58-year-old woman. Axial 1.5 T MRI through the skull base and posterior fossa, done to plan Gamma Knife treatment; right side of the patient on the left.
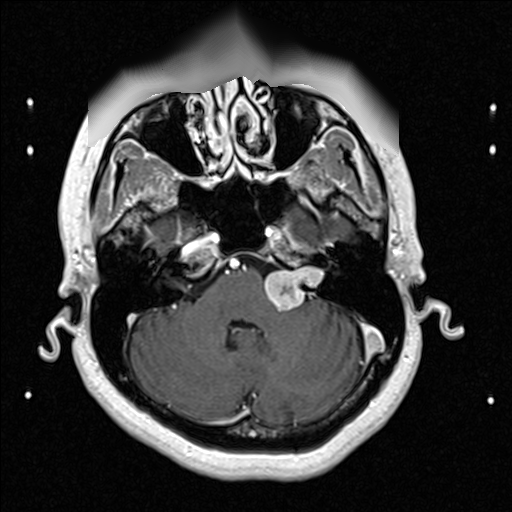
T1-weighted with contrast image, slice 31/120 from the bottom; slice spacing 1.5 mm.
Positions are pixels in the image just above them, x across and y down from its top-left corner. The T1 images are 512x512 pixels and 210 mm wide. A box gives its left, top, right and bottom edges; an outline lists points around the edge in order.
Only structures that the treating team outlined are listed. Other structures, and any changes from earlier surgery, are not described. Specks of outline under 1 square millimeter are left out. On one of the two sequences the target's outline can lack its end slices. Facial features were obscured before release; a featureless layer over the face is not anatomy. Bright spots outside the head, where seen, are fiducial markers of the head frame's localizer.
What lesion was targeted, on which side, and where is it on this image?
Vestibular schwannoma (acoustic neuroma) on the left, outline [325, 274], [316, 288], [309, 287], [302, 282], [300, 283], [299, 288], [305, 294], [304, 302], [299, 307], [290, 310], [278, 308], [267, 298], [265, 292], [264, 281], [266, 277], [275, 271], [282, 270], [293, 271], [304, 266], [323, 270]. On this slice it is 26 mm along its longest axis and 18 mm across. It enhances and is brighter than brain.
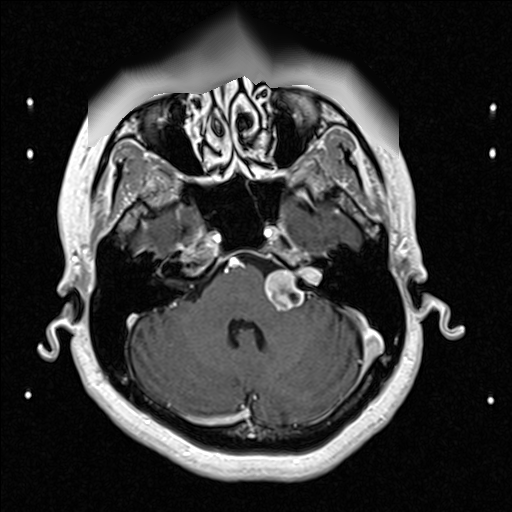
Slice 32 of 120, T1-weighted with contrast.
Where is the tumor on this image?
Tumor: outline [322, 274], [318, 286], [307, 283], [300, 276], [296, 277], [296, 286], [304, 291], [305, 299], [301, 305], [289, 310], [279, 310], [269, 301], [265, 293], [266, 278], [277, 270], [285, 269], [292, 272], [306, 266], [318, 269]. On this slice it is 25 mm along its longest axis and 17 mm across. Enhancement is heterogeneous, with some poorly enhancing parts.
Left vestibular schwannoma (acoustic neuroma), 26 x 18 mm at its widest on T1, 21 mm craniocaudally; volume 3.1 cm³.